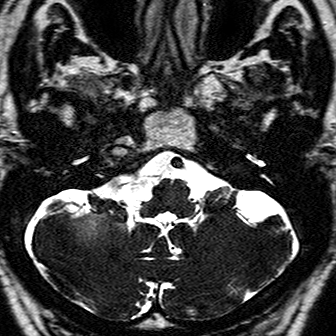
Routine MRI of the internal auditory meatuses and cerebellopontine angles, axial plane, 1.5 T, man. The patient's left is on the viewer's right.
Heavily T2-weighted, slice 13 of 40 (counted upward, 0.7 mm apart).
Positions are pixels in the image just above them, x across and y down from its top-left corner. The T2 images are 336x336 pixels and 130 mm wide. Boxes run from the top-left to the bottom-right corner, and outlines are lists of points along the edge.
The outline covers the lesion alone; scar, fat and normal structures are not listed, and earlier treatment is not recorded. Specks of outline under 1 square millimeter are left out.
There is a right-sided vestibular schwannoma, outline (x=114, y=179), (x=107, y=184), (x=107, y=186), (x=105, y=187), (x=105, y=190), (x=111, y=192), (x=114, y=195), (x=118, y=195), (x=120, y=193), (x=121, y=180), (x=120, y=179). It measures 7.2 x 6.1 mm on this slice (longest diameter and the width at right angles to it). Compared with the bright fluid it appears gray. The tumor's outline begins on this slice and continues upward.
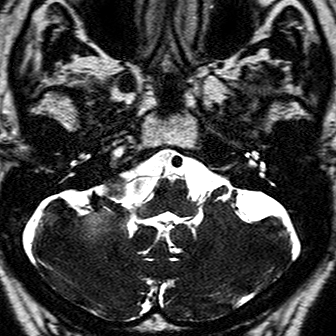
Slice 15 of 40.
Schwannoma, outline (x=105, y=181), (x=105, y=184), (x=103, y=185), (x=104, y=194), (x=106, y=196), (x=114, y=197), (x=114, y=198), (x=122, y=201), (x=122, y=199), (x=126, y=193), (x=126, y=181), (x=125, y=181), (x=125, y=179), (x=121, y=178), (x=120, y=176), (x=115, y=176), (x=112, y=179), (x=109, y=179), (x=108, y=181). It measures 10 x 9.9 mm on this slice (longest diameter and the width at right angles to it). Compared with the bright fluid it appears gray.
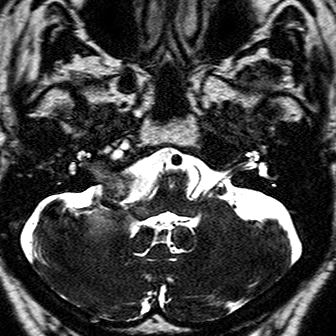
Slice 17 of 40.
Schwannoma, outline (x=83, y=156), (x=83, y=164), (x=92, y=175), (x=92, y=178), (x=102, y=183), (x=101, y=193), (x=111, y=200), (x=122, y=201), (x=128, y=194), (x=130, y=194), (x=132, y=186), (x=135, y=183), (x=134, y=174), (x=131, y=172), (x=113, y=172), (x=108, y=165), (x=102, y=162), (x=91, y=162), (x=88, y=160), (x=87, y=156). It measures 23 x 14 mm on this slice (longest diameter and the width at right angles to it). It is darker than the cerebrospinal fluid.
These levels pass through the lower part of the tumor, which is 19 mm tall in all.